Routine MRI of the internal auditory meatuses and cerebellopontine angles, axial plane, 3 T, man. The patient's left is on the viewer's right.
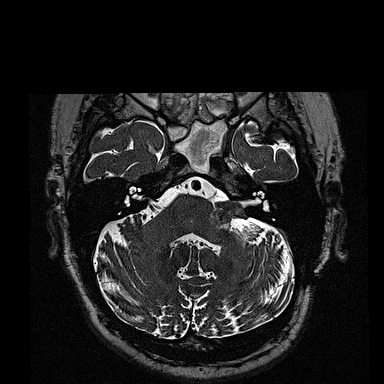
Slice 28 of 60, heavily T2-weighted (0.5 mm spacing, numbered from below).
Findings:
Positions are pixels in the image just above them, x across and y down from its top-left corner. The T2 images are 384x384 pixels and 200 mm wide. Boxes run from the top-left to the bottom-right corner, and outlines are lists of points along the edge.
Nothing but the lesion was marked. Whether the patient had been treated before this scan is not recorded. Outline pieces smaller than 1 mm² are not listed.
Left vestibular schwannoma: box (x1=210 y1=201 x2=246 y2=226). Longest in-plane diameter 20 mm, perpendicular width 14 mm. Compared with the bright fluid it appears gray.
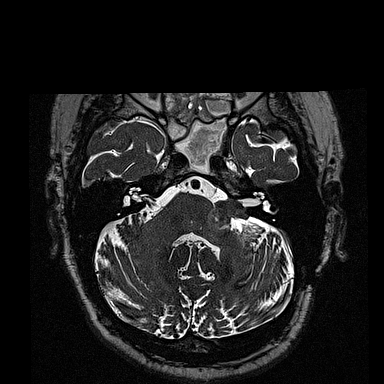
Slice 30 of 60, 1 mm higher.
Schwannoma, box (x1=207 y1=199 x2=248 y2=230). Longest in-plane diameter 22 mm, perpendicular width 18 mm.
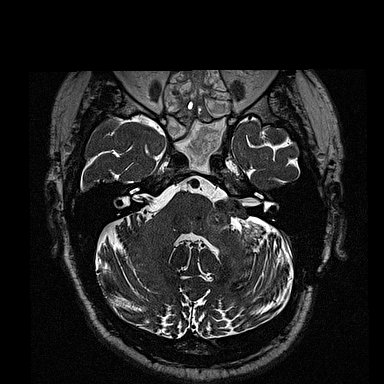
Slice 32 of 60, 1 mm higher.
Schwannoma, box (x1=206 y1=197 x2=247 y2=233). Longest in-plane diameter 24 mm, perpendicular width 18 mm. Compared with the bright fluid it appears gray.
IMPRESSION:
These levels pass through the middle part of a left vestibular schwannoma that spans 21 mm from bottom to top.